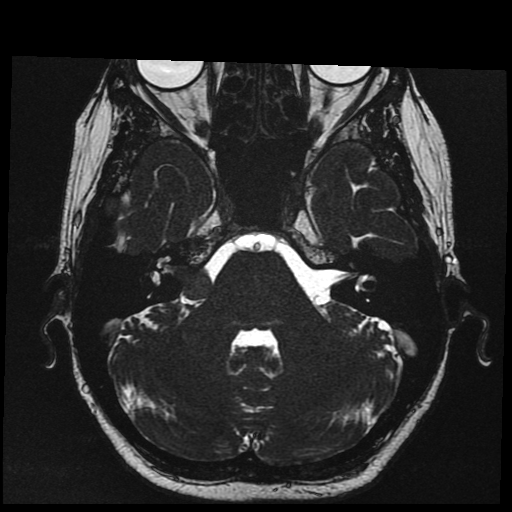
Routine MRI of the internal auditory meatuses and cerebellopontine angles, axial plane, 1.5 T, woman. The patient's left is on the viewer's right.
High-resolution T2-weighted (FIESTA) image, slice 34/72 from the bottom; slice spacing 0.5 mm.
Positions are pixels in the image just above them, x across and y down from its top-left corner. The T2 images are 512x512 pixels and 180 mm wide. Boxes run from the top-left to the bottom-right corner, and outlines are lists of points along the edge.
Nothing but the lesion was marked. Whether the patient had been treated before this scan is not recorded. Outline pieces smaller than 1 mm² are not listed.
Right vestibular schwannoma: box [174, 269, 212, 301]. On this slice it is 15 mm along its longest axis and 12 mm across. It is darker than the cerebrospinal fluid.
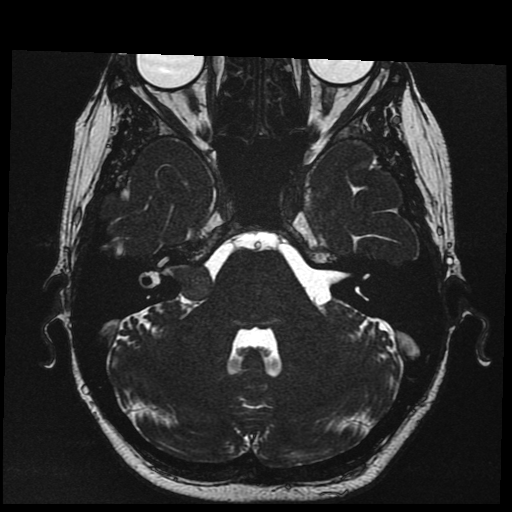
Slice 36 of 72.
The tumor on this image: box [170, 264, 214, 302]. On this slice it is 17 mm along its longest axis and 13 mm across.
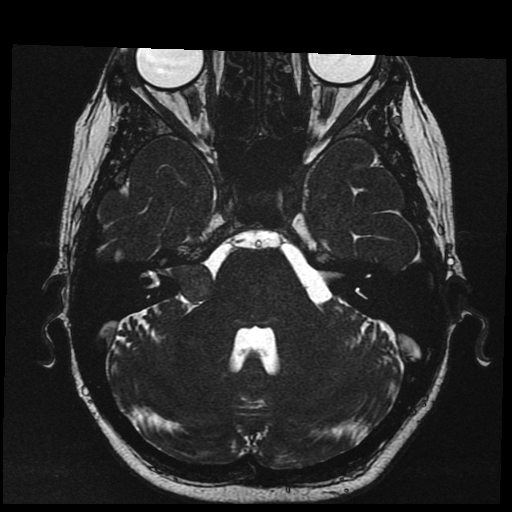
Slice 38 of 72.
The tumor on this image: box [172, 264, 213, 302]. On this slice it is 17 mm along its longest axis and 13 mm across. Compared with the bright fluid it appears gray.
These levels pass through the middle part of the tumor, which is 13 mm tall in all.